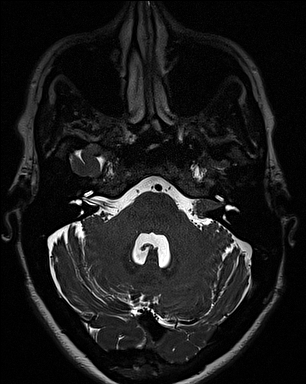
Routine MRI of the internal auditory meatuses and cerebellopontine angles, axial plane, 3 T, female patient. The patient's left is on the viewer's right.
T2-weighted 3D SPACE, slice 30 of 60 (counted upward, 0.5 mm apart).
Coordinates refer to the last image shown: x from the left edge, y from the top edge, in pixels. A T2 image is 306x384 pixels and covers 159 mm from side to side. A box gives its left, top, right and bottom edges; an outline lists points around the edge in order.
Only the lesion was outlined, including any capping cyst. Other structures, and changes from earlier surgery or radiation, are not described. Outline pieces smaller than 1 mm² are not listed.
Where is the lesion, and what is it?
There is a left-sided acoustic neuroma (vestibular schwannoma), box x1=194, y1=198, x2=221, y2=218. It measures 15 x 9.6 mm on this slice (longest diameter and the width at right angles to it). Compared with the bright fluid it appears gray.
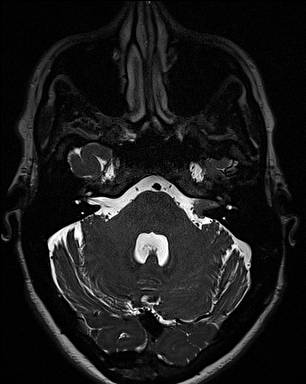
1 mm higher: slice 32/60.
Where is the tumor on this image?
Tumor: outline (x=193, y=212), (x=194, y=214), (x=197, y=214), (x=198, y=217), (x=204, y=218), (x=205, y=216), (x=203, y=215), (x=203, y=210), (x=207, y=208), (x=218, y=207), (x=218, y=204), (x=211, y=200), (x=200, y=199), (x=194, y=202). It measures 14 x 10 mm on this slice (longest diameter and the width at right angles to it).
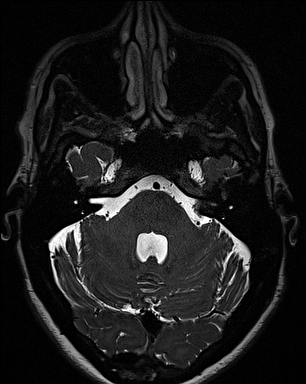
1 mm higher: slice 34/60.
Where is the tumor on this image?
Tumor: outline (x=194, y=208), (x=195, y=208), (x=195, y=211), (x=199, y=211), (x=199, y=207), (x=216, y=206), (x=216, y=204), (x=208, y=202), (x=208, y=201), (x=197, y=201), (x=197, y=203), (x=194, y=204). It measures 12 x 5.2 mm on this slice (longest diameter and the width at right angles to it). Compared with the bright fluid it appears gray. The tumor's outline ends on this slice.
These levels pass through the upper part of a left acoustic neuroma (vestibular schwannoma) that spans 7 mm from bottom to top.